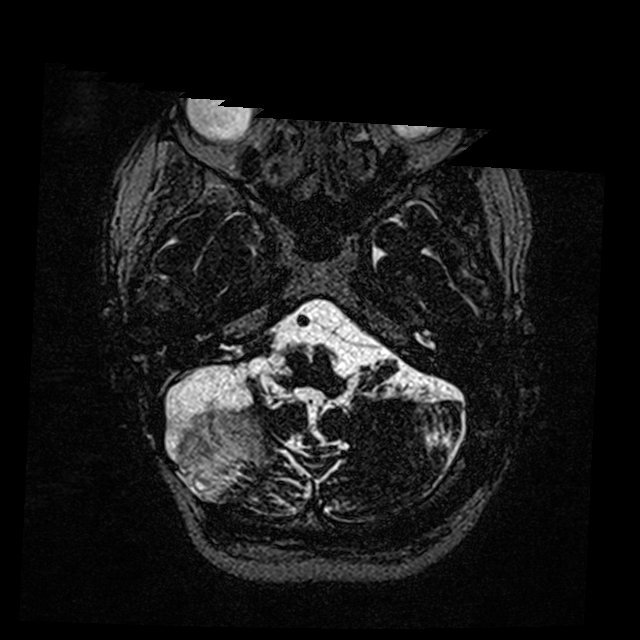
Routine MRI of the internal auditory meatuses and cerebellopontine angles, axial plane, 1.5 T, man. The patient's left is on the viewer's right. The plane is angled, so extents across slices are measured along the stack.
Slice 29 of 72, high-resolution T2-weighted (SPACE) (0.6 mm spacing, numbered from below).
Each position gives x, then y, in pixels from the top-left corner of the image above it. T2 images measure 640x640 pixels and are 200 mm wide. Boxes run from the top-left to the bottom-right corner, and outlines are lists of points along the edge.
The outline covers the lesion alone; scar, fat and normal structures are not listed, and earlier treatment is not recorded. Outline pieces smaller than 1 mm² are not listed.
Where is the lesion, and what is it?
Right vestibular schwannoma (acoustic neuroma): outline (274 337), (273 336), (263 336), (261 338), (258 338), (258 339), (254 340), (252 343), (250 343), (245 348), (245 352), (258 353), (258 352), (263 352), (265 350), (268 350), (268 348), (270 347), (271 341). Longest in-plane diameter 10 mm, perpendicular width 4.7 mm.
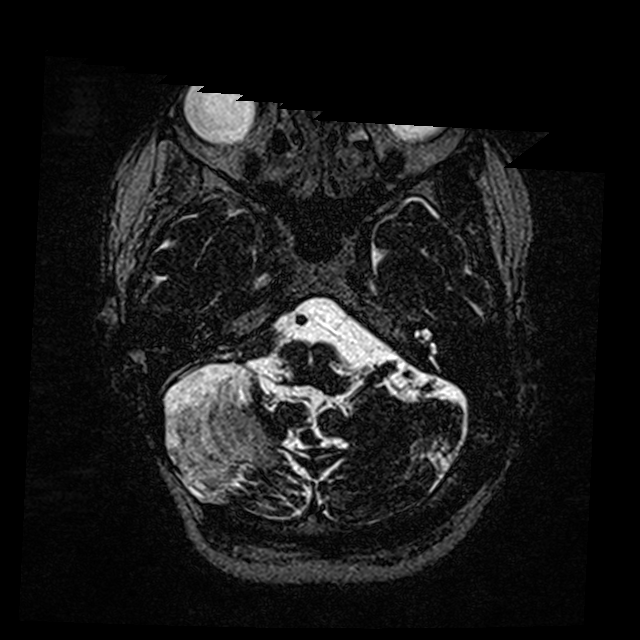
1.2 mm higher: slice 31/72.
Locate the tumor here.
The tumor on this image: outline (274 330), (268 330), (267 332), (257 337), (254 337), (251 340), (242 344), (240 348), (240 353), (246 358), (260 358), (260 357), (270 356), (275 345). Longest in-plane diameter 13 mm, perpendicular width 8 mm. It is darker than the cerebrospinal fluid.
These levels pass through the lower part of a right vestibular schwannoma (acoustic neuroma) that spans 13 mm from bottom to top.